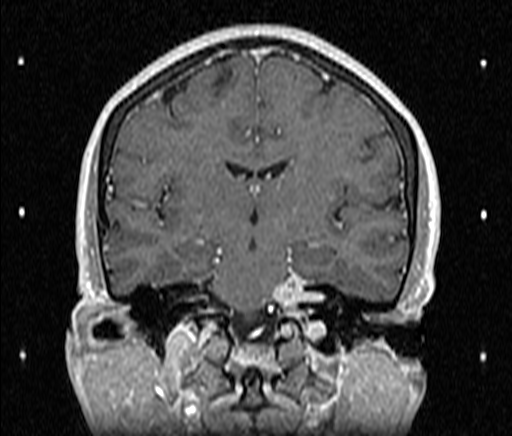
Coronal reformats of a 1.5 T MRI of the head in a 62-year-old female patient, acquired in the axial plane for Gamma Knife radiosurgery planning. The head is up and the patient's right is on the left of the image.
T1-weighted with contrast, coronal plane.
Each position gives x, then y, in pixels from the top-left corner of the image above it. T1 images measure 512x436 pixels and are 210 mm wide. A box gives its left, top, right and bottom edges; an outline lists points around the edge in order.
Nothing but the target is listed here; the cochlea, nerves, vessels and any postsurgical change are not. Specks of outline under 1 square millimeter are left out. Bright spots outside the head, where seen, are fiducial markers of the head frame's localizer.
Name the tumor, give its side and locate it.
On the patient's left side there is an acoustic neuroma (vestibular schwannoma): box x1=273, y1=277, x2=324, y2=309. It measures 21 mm from side to side and 13 mm from top to bottom in this plane. It is bright after contrast.
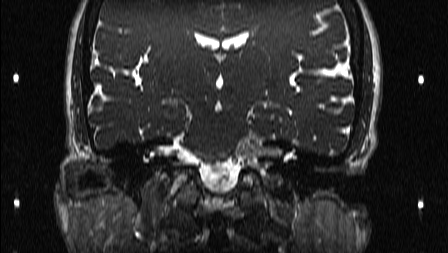
The same plane, CISS.
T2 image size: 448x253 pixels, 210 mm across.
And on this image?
Tumor: box x1=236, y1=133, x2=280, y2=162. It measures 21 mm from side to side and 14 mm from top to bottom in this plane. Compared with the bright fluid it appears gray.
Overall extent on T1: 23 mm transverse, 14 mm anteroposterior, 15 mm craniocaudal. Volume 1.3 cm³.